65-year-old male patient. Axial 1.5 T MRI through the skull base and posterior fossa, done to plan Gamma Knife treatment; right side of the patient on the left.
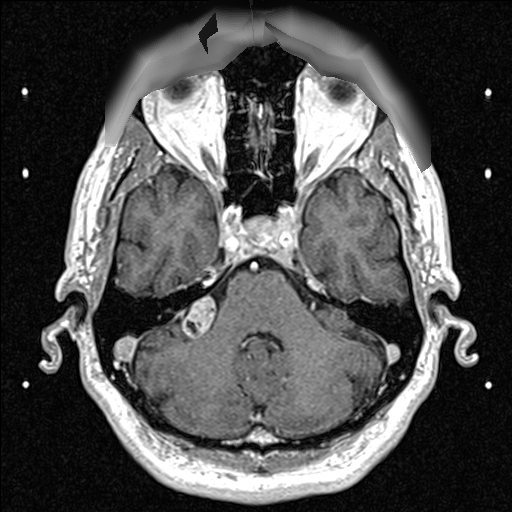
Slice 36 of 120, contrast-enhanced T1-weighted 3D gradient-echo (1.5 mm spacing, numbered from below).
FINDINGS:
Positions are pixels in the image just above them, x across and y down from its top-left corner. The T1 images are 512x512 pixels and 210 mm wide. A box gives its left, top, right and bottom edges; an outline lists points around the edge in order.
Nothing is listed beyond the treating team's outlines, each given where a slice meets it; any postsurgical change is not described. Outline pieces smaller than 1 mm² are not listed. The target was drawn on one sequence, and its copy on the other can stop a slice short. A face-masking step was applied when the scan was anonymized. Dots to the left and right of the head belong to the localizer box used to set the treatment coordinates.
Right acoustic neuroma (vestibular schwannoma): outline [210,297], [216,305], [215,316], [207,331], [197,339], [191,338], [182,331], [183,321], [194,303], [205,297]. It measures 19 x 11 mm on this slice (longest diameter and the width at right angles to it). Enhancement is heterogeneous, with some poorly enhancing parts.
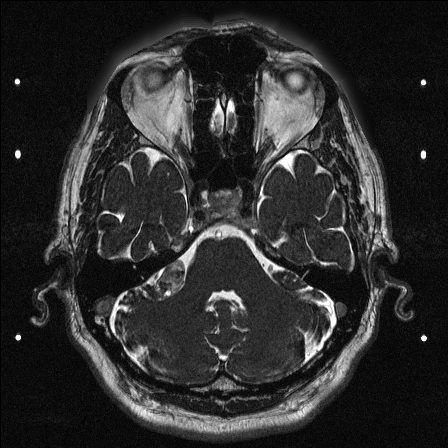
Nearly the same level, thin-slice T2-weighted CISS, slice 26/80.
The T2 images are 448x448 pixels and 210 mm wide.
Tumor: outline [181,261], [185,270], [184,277], [180,288], [170,297], [163,297], [160,295], [155,290], [157,281], [161,276], [165,267], [170,263], [177,260]. It measures 19 x 11 mm on this slice (longest diameter and the width at right angles to it). Compared with the bright fluid it appears gray.
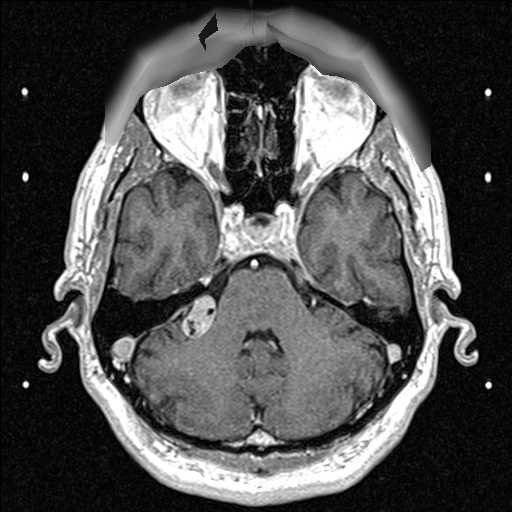
Contrast-enhanced T1-weighted 3D gradient-echo, one slice higher (37/120).
Tumor: outline [210,296], [213,298], [216,305], [215,316], [211,328], [200,338], [191,338], [186,336], [181,329], [183,321], [198,299], [205,295]. It measures 19 x 11 mm on this slice (longest diameter and the width at right angles to it).
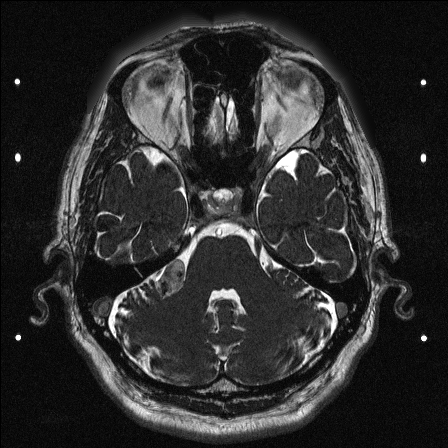
Nearly the same level, thin-slice T2-weighted CISS, slice 27/80.
Tumor: outline [181,261], [184,265], [185,271], [181,288], [171,296], [165,296], [158,294], [155,290], [156,284], [170,262], [174,259]. It measures 19 x 12 mm on this slice (longest diameter and the width at right angles to it). Compared with the bright fluid it appears gray.
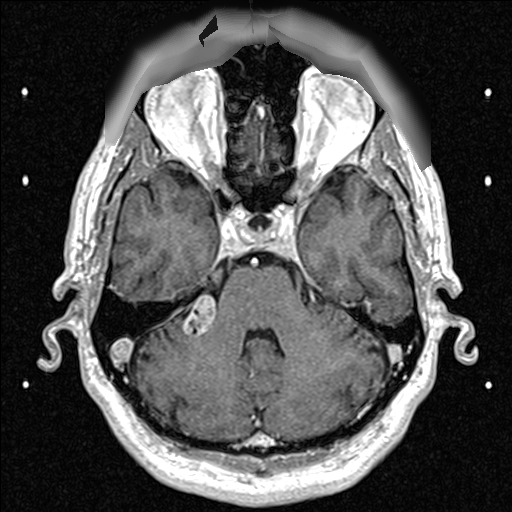
Contrast-enhanced T1-weighted 3D gradient-echo, one slice higher (38/120).
Tumor: outline [185,334], [183,330], [184,321], [198,298], [202,295], [212,297], [215,301], [217,312], [212,328], [199,337]. It measures 19 x 12 mm on this slice (longest diameter and the width at right angles to it).
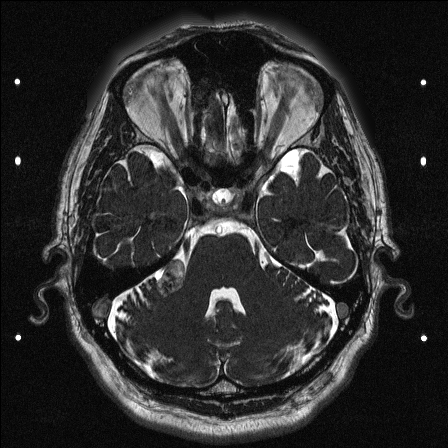
Nearly the same level, thin-slice T2-weighted CISS, slice 28/80.
Tumor: outline [180,261], [184,265], [185,273], [184,281], [182,286], [175,292], [168,295], [158,292], [156,290], [157,284], [162,275], [166,266], [173,259]. It measures 18 x 12 mm on this slice (longest diameter and the width at right angles to it). Its signal is lower than that of CSF on this sequence.
Impression:
The tumor is at its widest on T1 slice 37: 19 x 11 mm. Over all slices it is 18 mm tall, with a volume of 2.0 cm³.